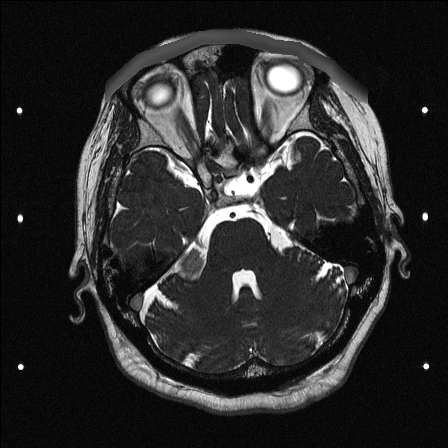
Stereotactic planning MRI (1.5 T), axial, 62-year-old woman. Standard radiological display.
Heavily T2-weighted 3D CISS, slice 39 of 80 (counted upward, 1.5 mm apart).
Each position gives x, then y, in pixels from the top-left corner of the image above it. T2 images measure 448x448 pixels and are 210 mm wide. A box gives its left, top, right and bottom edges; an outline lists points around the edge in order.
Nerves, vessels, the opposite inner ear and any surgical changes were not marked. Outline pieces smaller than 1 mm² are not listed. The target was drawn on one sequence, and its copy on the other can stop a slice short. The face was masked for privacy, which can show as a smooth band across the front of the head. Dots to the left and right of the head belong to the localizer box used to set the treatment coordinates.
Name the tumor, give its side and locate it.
Acoustic neuroma (vestibular schwannoma) on the right, box (x1=182 y1=251 x2=202 y2=275). On this slice it is 11 mm along its longest axis and 9.2 mm across. It is darker than the cerebrospinal fluid.
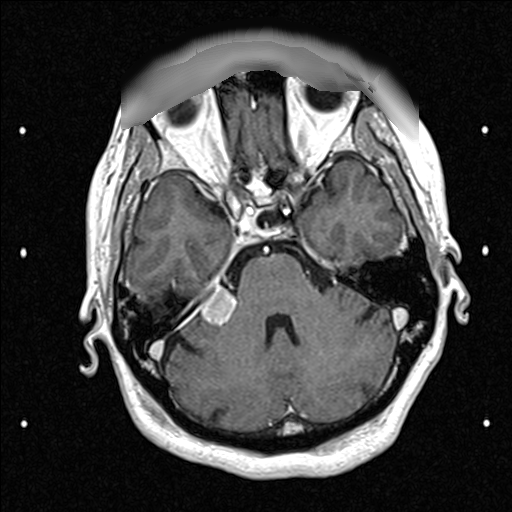
Contrast-enhanced T1-weighted image at about the same level (slice 41 of 120).
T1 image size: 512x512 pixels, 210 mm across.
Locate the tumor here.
The tumor on this image: box (x1=207 y1=290 x2=232 y2=320). On this slice it is 13 mm along its longest axis and 10 mm across. It enhances strongly and fairly evenly.
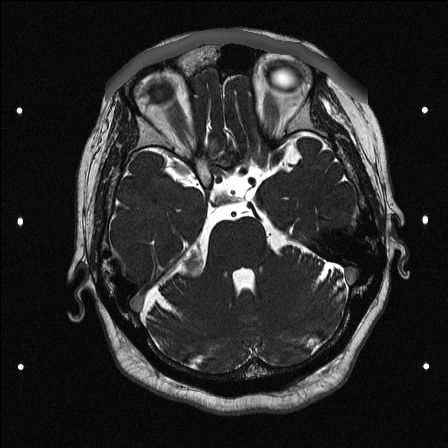
Heavily T2-weighted 3D CISS, one slice higher (40/80).
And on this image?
The tumor on this image: box (x1=185 y1=256 x2=200 y2=273). On this slice it is 8.6 mm along its longest axis and 7.4 mm across. Its signal is lower than that of CSF on this sequence.
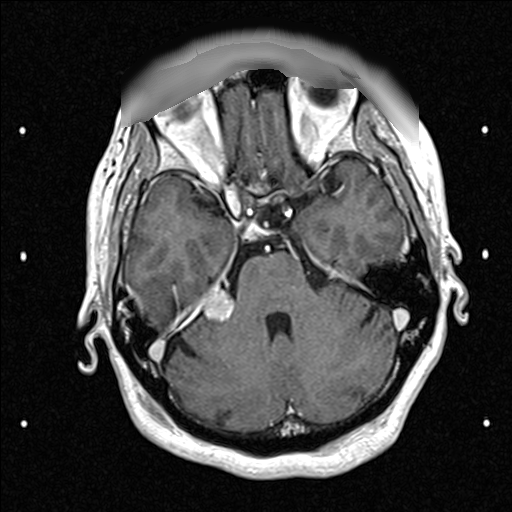
Contrast-enhanced T1-weighted image at about the same level (slice 42 of 120).
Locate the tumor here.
The tumor on this image: box (x1=211 y1=295 x2=230 y2=317). On this slice it is 9.5 mm along its longest axis and 8 mm across.
These levels pass through the upper part of a right acoustic neuroma (vestibular schwannoma) that spans 21 mm from bottom to top.